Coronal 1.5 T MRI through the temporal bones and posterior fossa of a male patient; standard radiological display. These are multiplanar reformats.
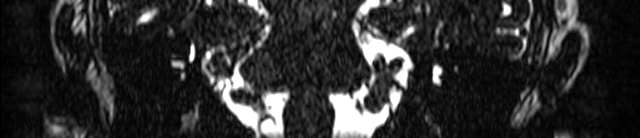
Slice 44 of 60, T2-weighted (0.4 mm spacing, numbered from anterior to posterior).
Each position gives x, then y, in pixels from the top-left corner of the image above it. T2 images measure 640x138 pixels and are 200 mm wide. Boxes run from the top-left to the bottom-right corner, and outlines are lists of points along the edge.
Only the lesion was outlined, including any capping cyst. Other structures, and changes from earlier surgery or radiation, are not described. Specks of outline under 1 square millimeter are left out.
There is a left-sided vestibular schwannoma (acoustic neuroma), outline (401, 56), (397, 56), (391, 63), (381, 66), (377, 73), (375, 85), (364, 98), (364, 104), (368, 108), (379, 110), (388, 104), (390, 90), (394, 87), (400, 87), (401, 81), (397, 80), (395, 76), (403, 68). On this slice it is 19 mm along its longest axis and 8.5 mm across. Compared with the bright fluid it appears gray.
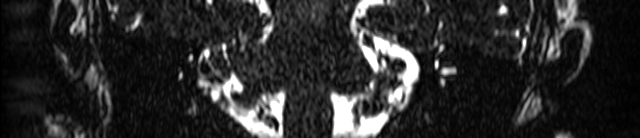
1.2 mm further back: slice 47/60.
The tumor on this image: outline (403, 59), (393, 60), (387, 66), (386, 73), (376, 75), (378, 83), (376, 87), (371, 88), (369, 95), (364, 96), (365, 104), (374, 110), (389, 104), (390, 90), (402, 85), (397, 76), (399, 72), (405, 69). On this slice it is 18 mm along its longest axis and 8.9 mm across.
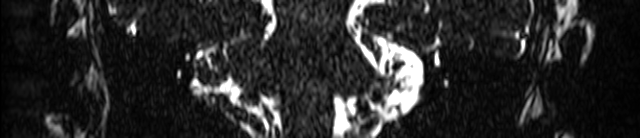
1.2 mm further back: slice 50/60.
The tumor on this image: 3 parts, outline (401, 84), (399, 81), (387, 81), (385, 84), (375, 84), (373, 85), (373, 94), (368, 95), (370, 100), (385, 103), (385, 97), (390, 95), (389, 90), (391, 88), (400, 87); box [393, 59, 404, 74]; box [376, 74, 387, 77].
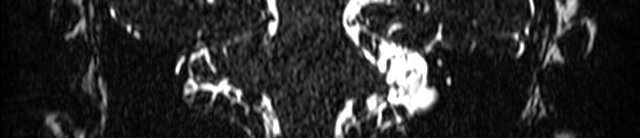
1.2 mm further back: slice 53/60.
The tumor on this image: box [376, 84, 386, 95]. On this slice it is 4.4 mm along its longest axis and 3.3 mm across.
These levels pass through the back part of a left vestibular schwannoma (acoustic neuroma) that spans 15 mm from front to back.